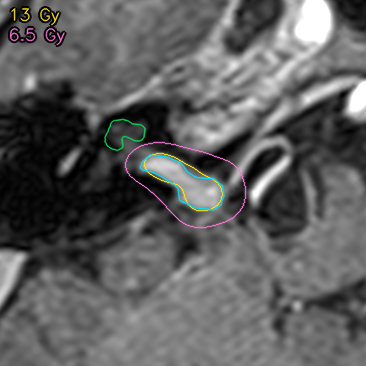
Radiosurgery plan review: outlines and dose lines on magnified axial MRI, field 50 mm wide, radiological orientation. 65-year-old woman.
Lower level, contrast-enhanced T1-weighted 3D gradient-echo.
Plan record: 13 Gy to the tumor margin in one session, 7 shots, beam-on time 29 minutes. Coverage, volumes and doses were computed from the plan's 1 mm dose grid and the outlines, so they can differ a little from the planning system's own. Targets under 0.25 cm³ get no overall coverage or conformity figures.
A right vestibular schwannoma is outlined in cyan. The prescription dose of 13 Gy is drawn in yellow and the 6.5 Gy isodose in pink. Green: the right cochlea. The prescription line covers about 92% of the target on this slice. On this slice the 6.5 Gy line does not reach the cochlea.
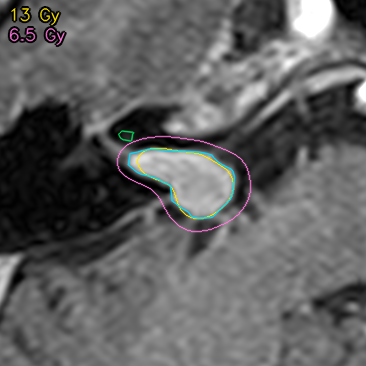
Contrast-enhanced T1-weighted 3D gradient-echo, largest cross-section of the target.
The prescription line covers about 92% of the target on this slice. On this slice the 6.5 Gy line does not reach the cochlea.
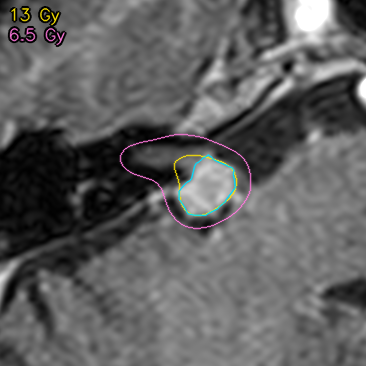
Upper level, contrast-enhanced T1-weighted 3D gradient-echo.
The prescription line covers about 98% of the target on this slice.
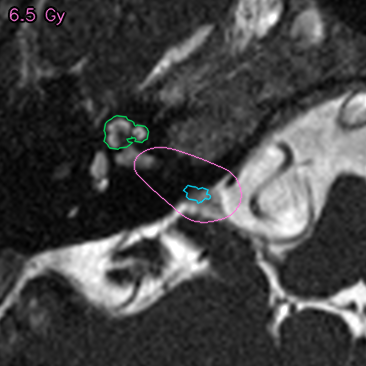
Heavily T2-weighted 3D CISS, level of the cochlea.
On this slice the 6.5 Gy line does not reach the cochlea.
The target volume is 0.34 cm³ and the prescription isodose volume is 0.35 cm³. Coverage is about 91% and selectivity about 0.88, for a Paddick conformity index of about 0.80. The gradient index is about 3.0. The maximum dose is about 25 Gy, so the prescription falls on the 52% isodose.
Over all its slices, the cochlea receives a mean dose of about 2.5 Gy and a maximum of about 5.6 Gy.